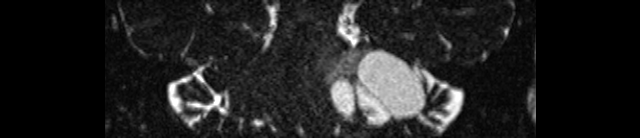
Coronal 1.5 T MRI through the temporal bones and posterior fossa of a man; standard radiological display. The slices were reformatted from a 3D acquisition.
High-resolution T2-weighted (SPACE), slice 62 of 100 (counted from the front, 0.4 mm apart).
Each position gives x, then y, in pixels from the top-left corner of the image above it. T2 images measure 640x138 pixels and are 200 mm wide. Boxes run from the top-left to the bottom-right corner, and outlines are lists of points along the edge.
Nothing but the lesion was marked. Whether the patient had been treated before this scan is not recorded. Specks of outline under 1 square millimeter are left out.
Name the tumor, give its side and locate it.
Left vestibular schwannoma (acoustic neuroma): box [323, 46, 427, 129]. On this slice it is 34 mm along its longest axis and 28 mm across.
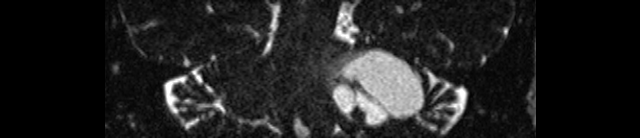
Slice 65 of 100, 1.2 mm further back.
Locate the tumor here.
Tumor: box [325, 48, 427, 129]. On this slice it is 33 mm along its longest axis and 28 mm across.
These levels pass through the middle part of the tumor, which measures 34 mm from front to back in all.